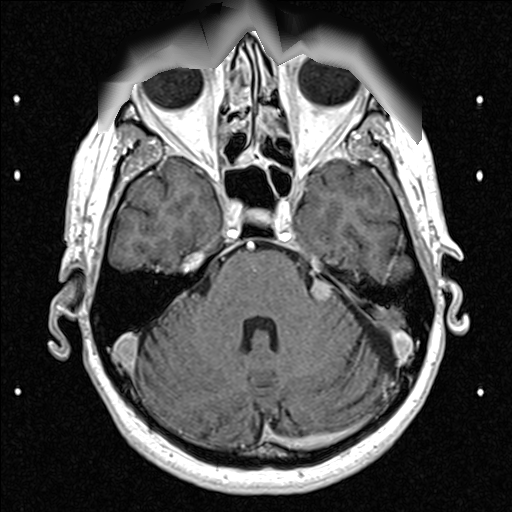
Axial MRI of the head at 1.5 T in a 69-year-old man, acquired for Gamma Knife radiosurgery planning. The patient's right is on the left of the image.
Contrast-enhanced T1-weighted 3D gradient-echo, slice 42 of 120 (counted upward, 1.5 mm apart).
FINDINGS:
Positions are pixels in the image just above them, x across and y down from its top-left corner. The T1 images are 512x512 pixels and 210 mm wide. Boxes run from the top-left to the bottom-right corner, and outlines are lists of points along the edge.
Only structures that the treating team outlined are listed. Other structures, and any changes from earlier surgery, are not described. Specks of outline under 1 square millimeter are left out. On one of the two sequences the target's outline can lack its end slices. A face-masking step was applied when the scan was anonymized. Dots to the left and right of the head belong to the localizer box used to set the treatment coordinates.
Vestibular schwannoma on the left, outline (328,285), (331,291), (330,297), (325,300), (317,299), (314,295), (313,286), (314,283), (319,281). On this slice it is 8.5 mm along its longest axis and 7.3 mm across. The lesion enhances fairly homogeneously.
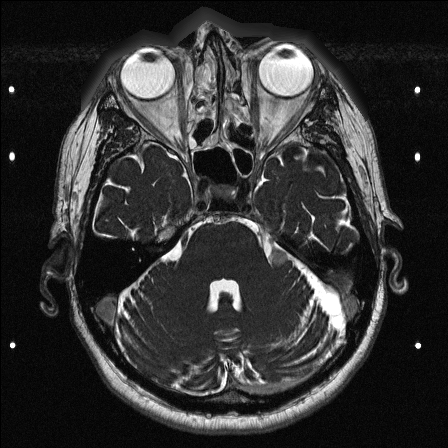
Nearly the same level, CISS, slice 29/80.
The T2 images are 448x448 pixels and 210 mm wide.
Schwannoma, outline (285,262), (281,265), (275,263), (273,261), (273,251), (276,249), (284,252), (286,257). On this slice it is 7.7 mm along its longest axis and 6.7 mm across. Compared with the bright fluid it appears gray.
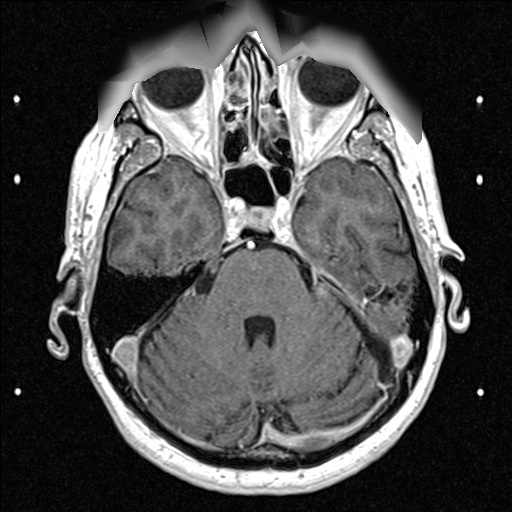
Contrast-enhanced T1-weighted 3D gradient-echo, one slice higher (43/120).
Schwannoma, box (x1=318 y1=287 x2=327 y2=295). On this slice it is 3.9 mm along its longest axis and 2.9 mm across. It enhances and is brighter than brain. This is the highest slice with a tumor outline.
Impression:
These levels pass through the upper part of a left vestibular schwannoma that spans 15 mm from bottom to top.